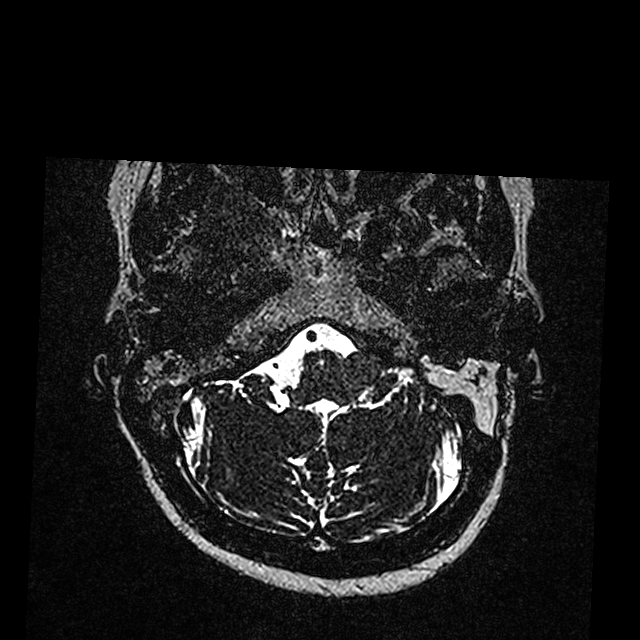
Axial 1.5 T MRI through the temporal bones and posterior fossa of a woman; standard radiological display.
High-resolution T2-weighted (SPACE), slice 25 of 72 (counted upward, 0.6 mm apart).
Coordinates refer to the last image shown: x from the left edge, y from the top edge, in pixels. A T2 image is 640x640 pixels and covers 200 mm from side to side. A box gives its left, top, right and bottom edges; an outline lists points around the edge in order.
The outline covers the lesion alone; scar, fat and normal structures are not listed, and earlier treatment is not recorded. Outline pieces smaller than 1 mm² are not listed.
On the patient's left side there is a vestibular schwannoma: box left=344, top=352, right=383, bottom=384. On this slice it is 13 mm along its longest axis and 11 mm across. It is darker than the cerebrospinal fluid.
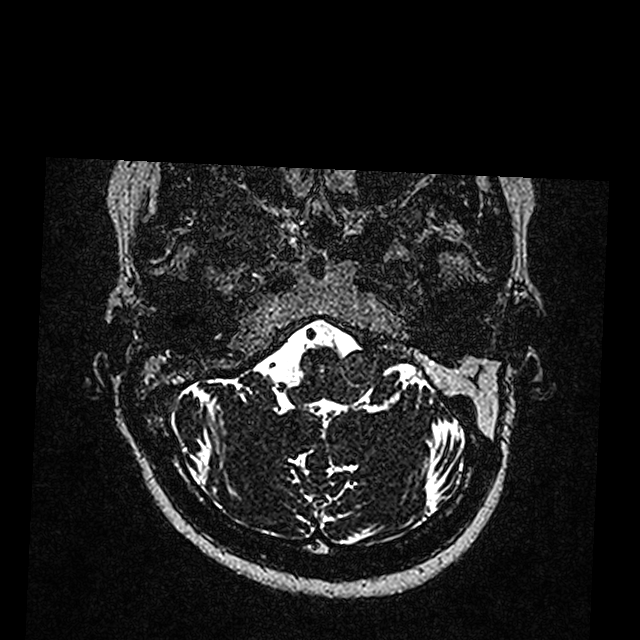
Slice 27 of 72, 1.2 mm higher.
Schwannoma, box left=340, top=352, right=380, bottom=385. On this slice it is 13 mm along its longest axis and 11 mm across. It is darker than the cerebrospinal fluid.
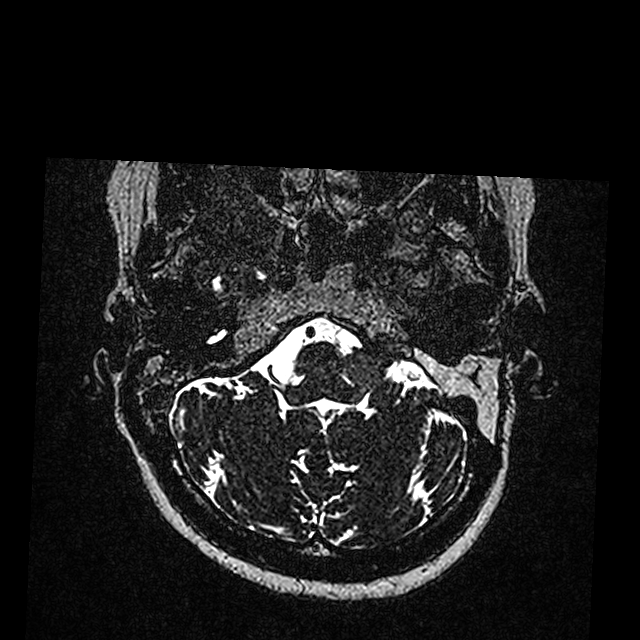
Slice 29 of 72, 1.2 mm higher.
Schwannoma, box left=346, top=352, right=393, bottom=387. On this slice it is 15 mm along its longest axis and 12 mm across. Its signal is lower than that of CSF on this sequence.
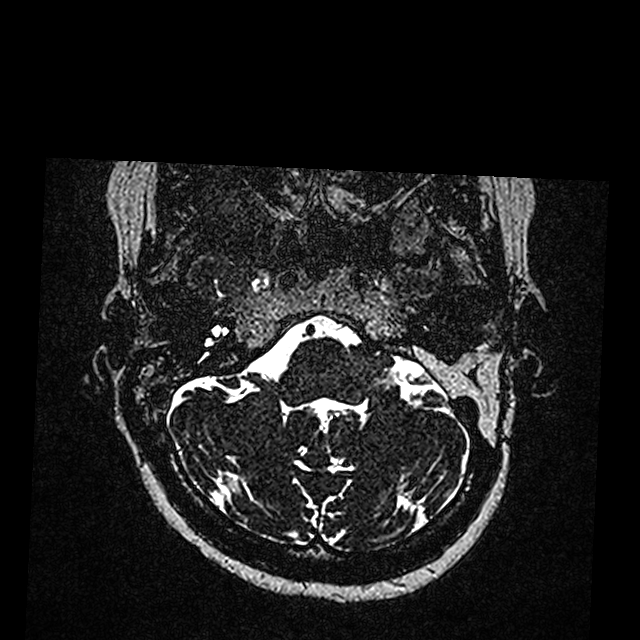
Slice 31 of 72, 1.2 mm higher.
Schwannoma, box left=344, top=344, right=393, bottom=381. On this slice it is 16 mm along its longest axis and 11 mm across. It is darker than the cerebrospinal fluid.
These levels pass through the lower part of the tumor, which is 19 mm tall in all.